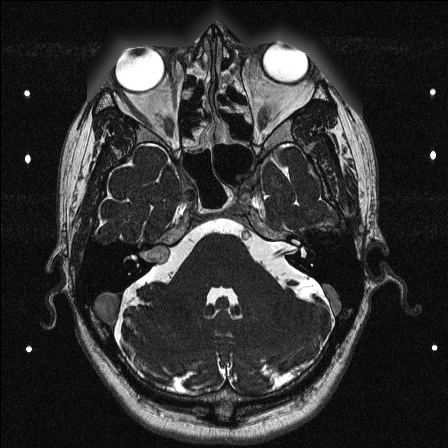
Axial MRI of the head at 1.5 T in a 58-year-old male patient, acquired for Gamma Knife radiosurgery planning. The patient's right is on the left of the image.
CISS image, slice 36/80 from the bottom; slice spacing 1 mm.
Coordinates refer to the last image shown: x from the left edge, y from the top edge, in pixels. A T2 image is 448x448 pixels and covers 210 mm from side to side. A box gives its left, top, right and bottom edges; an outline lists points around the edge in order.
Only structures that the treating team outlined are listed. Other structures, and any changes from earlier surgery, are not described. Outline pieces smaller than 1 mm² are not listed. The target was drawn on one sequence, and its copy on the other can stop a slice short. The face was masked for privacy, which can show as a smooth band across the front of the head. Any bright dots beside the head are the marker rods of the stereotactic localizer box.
Right vestibular schwannoma: box [146, 245, 170, 264]. It measures 11 x 9.2 mm on this slice (longest diameter and the width at right angles to it). Its signal is lower than that of CSF on this sequence.
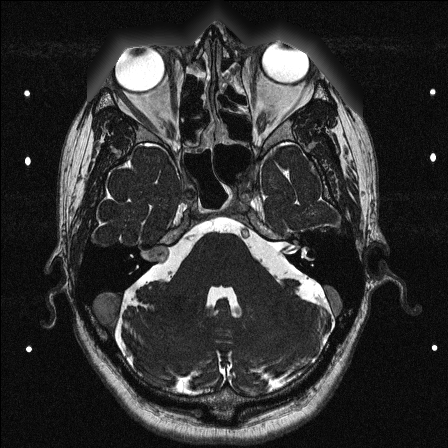
Slice 37 of 80, CISS.
Schwannoma, box [147, 245, 169, 264]. It measures 10 x 8.8 mm on this slice (longest diameter and the width at right angles to it). Its signal is lower than that of CSF on this sequence.
These levels pass through the middle part of a right vestibular schwannoma that spans 8 mm from bottom to top.